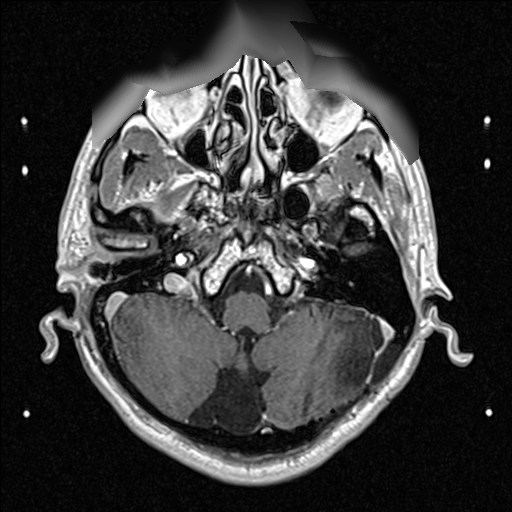
47-year-old man. Axial 1.5 T MRI through the skull base and posterior fossa, done to plan Gamma Knife treatment; right side of the patient on the left.
Contrast-enhanced T1-weighted image, slice 33/120 from the bottom; slice spacing 1.5 mm.
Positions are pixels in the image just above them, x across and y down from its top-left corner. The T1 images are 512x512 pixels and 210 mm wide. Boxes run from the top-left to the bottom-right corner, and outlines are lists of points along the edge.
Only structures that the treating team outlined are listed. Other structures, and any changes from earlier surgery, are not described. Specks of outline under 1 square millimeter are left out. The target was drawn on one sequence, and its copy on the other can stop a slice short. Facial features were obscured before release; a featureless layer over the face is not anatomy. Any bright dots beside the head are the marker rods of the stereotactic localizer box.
Cochlea on the left, box [324, 273, 331, 278].
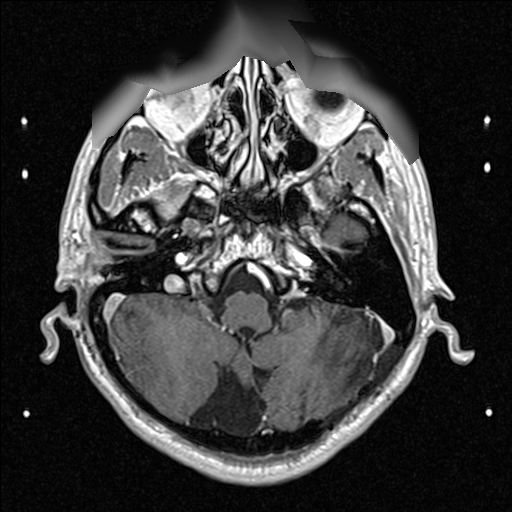
Next slice up, contrast-enhanced T1-weighted (34 of 120).
There is a left-sided vestibular schwannoma (acoustic neuroma), box [287, 291, 304, 298]. Longest in-plane diameter 7.3 mm, perpendicular width 3.4 mm. The lesion enhances. This slice clips the lower edge of the tumor.
Cochlea on the left, 2 parts, box [326, 269, 334, 276]; box [322, 272, 326, 277].
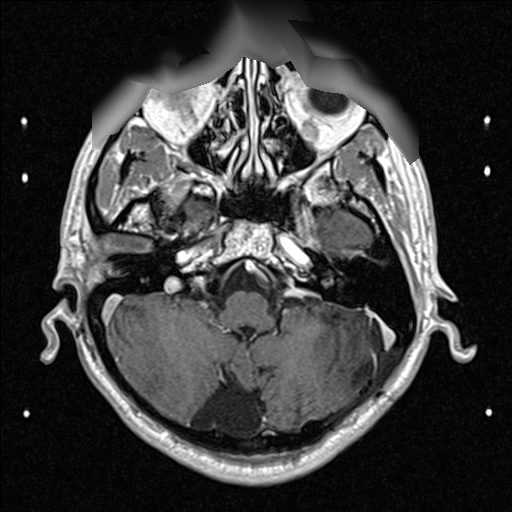
Next slice up, contrast-enhanced T1-weighted (35 of 120).
The tumor on this image: outline (307, 293), (305, 296), (299, 298), (286, 298), (283, 296), (288, 290), (293, 289), (304, 289). Longest in-plane diameter 9.6 mm, perpendicular width 3.7 mm. It is bright after contrast.
Cochlea on the left, 2 parts, box [326, 269, 335, 277]; box [322, 271, 325, 276].
These levels pass through the lower part of a left vestibular schwannoma (acoustic neuroma) that spans 16 mm from bottom to top.
At their closest over all slices, the outlines of the tumor and the cochlea are 2.6 mm apart.